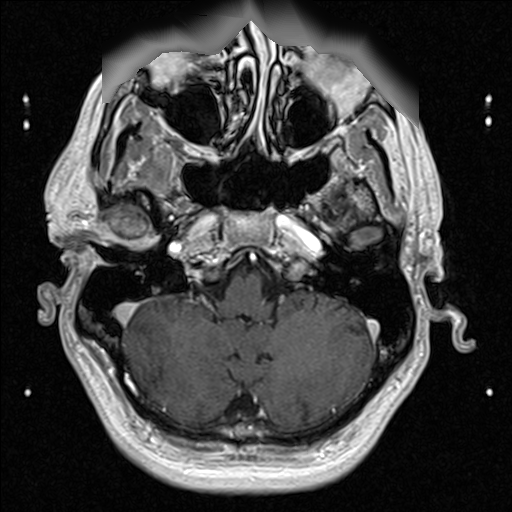
MRI through the posterior fossa, axial plane, 1.5 T. 55-year-old man; planning study for stereotactic radiosurgery. Anterior is up and the patient's left is on the viewer's right.
Post-gadolinium T1-weighted, slice 25 of 120 (counted upward, 1.5 mm apart).
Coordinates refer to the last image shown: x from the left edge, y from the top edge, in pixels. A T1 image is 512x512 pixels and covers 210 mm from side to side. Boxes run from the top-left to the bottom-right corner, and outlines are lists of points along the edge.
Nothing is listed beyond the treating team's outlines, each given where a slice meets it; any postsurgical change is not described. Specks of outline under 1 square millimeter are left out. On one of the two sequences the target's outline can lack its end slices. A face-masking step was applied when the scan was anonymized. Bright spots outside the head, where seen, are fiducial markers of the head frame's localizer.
On the patient's left side there is an acoustic neuroma (vestibular schwannoma): box x1=288, y1=264, x2=305, y2=277. Longest in-plane diameter 7.2 mm, perpendicular width 5.5 mm. The lesion enhances. This is the lowest slice with a tumor outline.
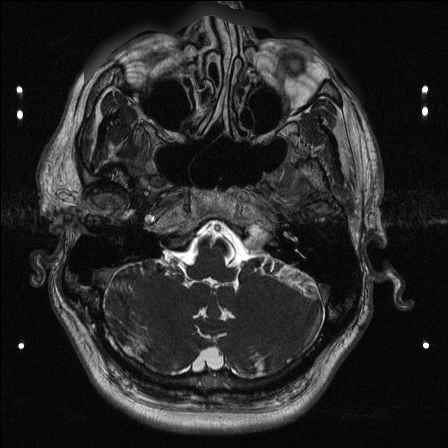
Thin-slice T2-weighted CISS, slice 23 of 80 (counted upward, 1.5 mm apart).
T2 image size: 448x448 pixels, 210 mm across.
Tumor: box x1=245, y1=230, x2=269, y2=256. Longest in-plane diameter 12 mm, perpendicular width 11 mm. Compared with the bright fluid it appears gray.
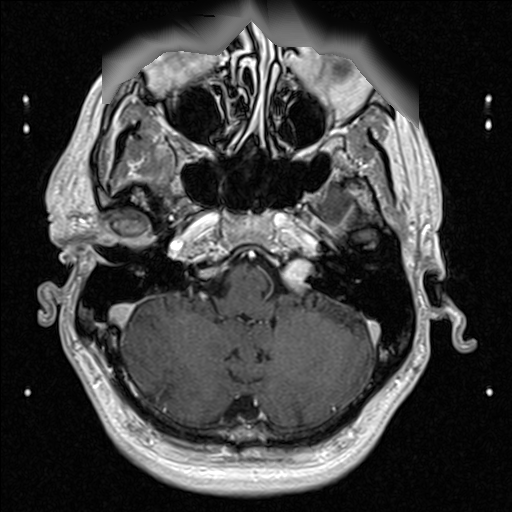
Nearly the same level, post-gadolinium T1-weighted, slice 26/120.
Tumor: box x1=281, y1=259, x2=312, y2=293. Longest in-plane diameter 14 mm, perpendicular width 13 mm.
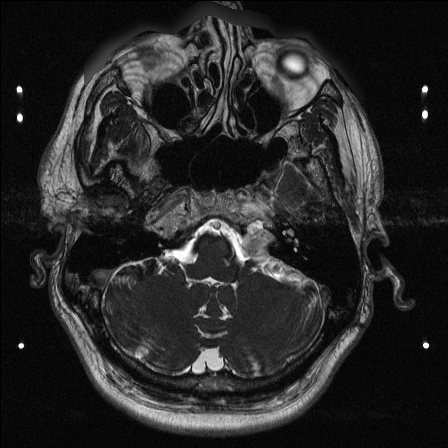
Slice 24 of 80, thin-slice T2-weighted CISS.
Tumor: box x1=240, y1=227, x2=274, y2=262. Longest in-plane diameter 16 mm, perpendicular width 16 mm.
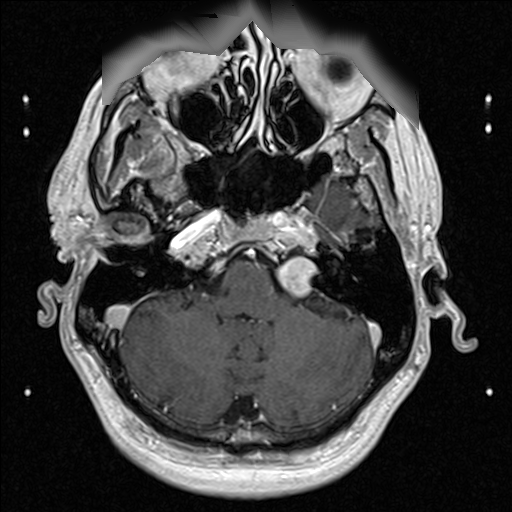
Nearly the same level, post-gadolinium T1-weighted, slice 27/120.
Tumor: box x1=277, y1=256, x2=318, y2=297. Longest in-plane diameter 17 mm, perpendicular width 17 mm. Enhancement is strong and mostly uniform.
These levels pass through the lower part of a left acoustic neuroma (vestibular schwannoma) that spans 20 mm from bottom to top.